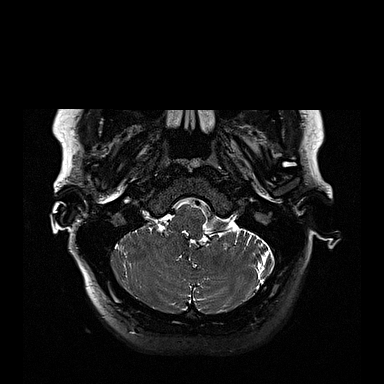
Axial 3 T MRI through the temporal bones and posterior fossa of a woman; standard radiological display.
High-resolution T2-weighted (SPACE) image, slice 11/80 from the bottom; slice spacing 0.5 mm.
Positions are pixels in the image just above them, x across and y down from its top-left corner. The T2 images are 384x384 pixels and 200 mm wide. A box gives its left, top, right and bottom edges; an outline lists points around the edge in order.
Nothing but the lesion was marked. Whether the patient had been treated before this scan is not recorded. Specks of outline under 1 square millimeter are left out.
Left vestibular schwannoma: 2 parts, box left=213, top=220, right=228, bottom=232; box left=224, top=232, right=236, bottom=242. It is darker than the cerebrospinal fluid.
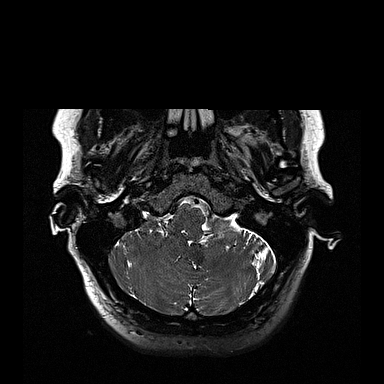
Slice 13 of 80, 1 mm higher.
The tumor on this image: box left=211, top=218, right=237, bottom=239. On this slice it is 15 mm along its longest axis and 11 mm across.
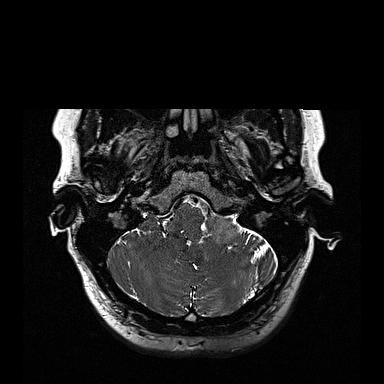
Slice 15 of 80, 1 mm higher.
The tumor on this image: box left=206, top=215, right=239, bottom=250. On this slice it is 20 mm along its longest axis and 18 mm across.
These levels pass through the lower part of a left vestibular schwannoma that spans 35 mm from bottom to top.